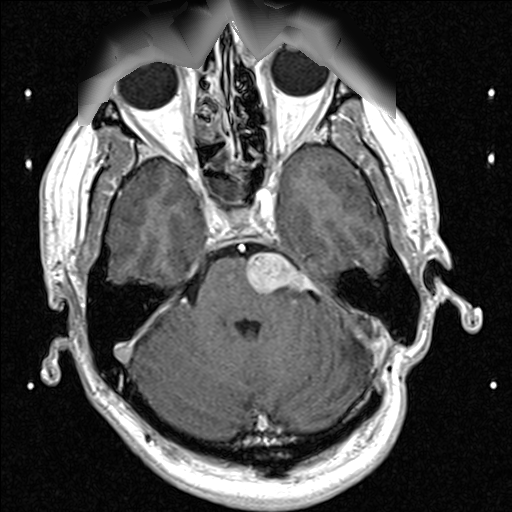
MRI through the posterior fossa, axial plane, 1.5 T. 51-year-old male patient; planning study for stereotactic radiosurgery. Anterior is up and the patient's left is on the viewer's right.
T1-weighted with contrast, slice 33 of 120 (counted upward, 1.5 mm apart).
Findings:
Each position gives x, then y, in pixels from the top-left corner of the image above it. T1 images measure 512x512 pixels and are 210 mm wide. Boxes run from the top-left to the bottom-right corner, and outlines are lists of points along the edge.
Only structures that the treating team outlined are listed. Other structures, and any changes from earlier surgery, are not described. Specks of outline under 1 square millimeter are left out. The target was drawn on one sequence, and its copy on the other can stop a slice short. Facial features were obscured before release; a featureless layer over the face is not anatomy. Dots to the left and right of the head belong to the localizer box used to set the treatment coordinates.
Vestibular schwannoma on the left, outline [306,282], [300,289], [281,287], [268,294], [258,292], [249,283], [247,277], [248,262], [251,257], [259,253], [279,254], [298,271], [307,275]. Longest in-plane diameter 25 mm, perpendicular width 18 mm. The lesion enhances fairly homogeneously.
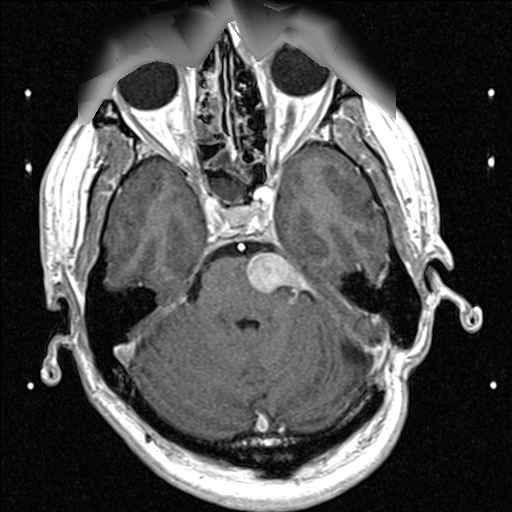
Slice 34 of 120, T1-weighted with contrast.
Schwannoma, outline [303,281], [302,286], [297,288], [286,285], [277,287], [269,293], [254,287], [250,283], [246,273], [247,267], [252,258], [260,253], [274,254], [287,260], [292,268], [302,275]. Longest in-plane diameter 24 mm, perpendicular width 17 mm.
IMPRESSION:
These levels pass through the upper part of a left vestibular schwannoma that spans 26 mm from bottom to top.